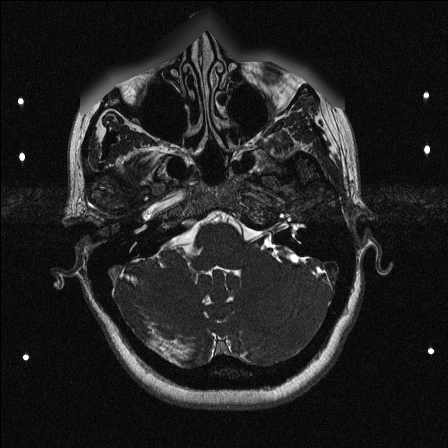
Axial MRI of the head at 1.5 T in a 48-year-old female patient, acquired for Gamma Knife radiosurgery planning. The patient's right is on the left of the image.
Slice 29 of 80, thin-slice T2-weighted CISS (1 mm spacing, numbered from below).
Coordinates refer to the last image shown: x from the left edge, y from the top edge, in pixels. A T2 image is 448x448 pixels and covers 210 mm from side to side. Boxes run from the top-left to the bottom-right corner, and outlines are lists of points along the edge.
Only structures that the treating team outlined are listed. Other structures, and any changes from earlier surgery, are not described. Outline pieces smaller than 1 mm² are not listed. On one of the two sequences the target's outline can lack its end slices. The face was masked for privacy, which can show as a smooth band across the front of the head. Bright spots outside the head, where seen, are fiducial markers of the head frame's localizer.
There is a right-sided acoustic neuroma (vestibular schwannoma), box [164, 240, 172, 247]. It measures 4.5 x 2.9 mm on this slice (longest diameter and the width at right angles to it).
Right cochlea: box [134, 224, 147, 234].
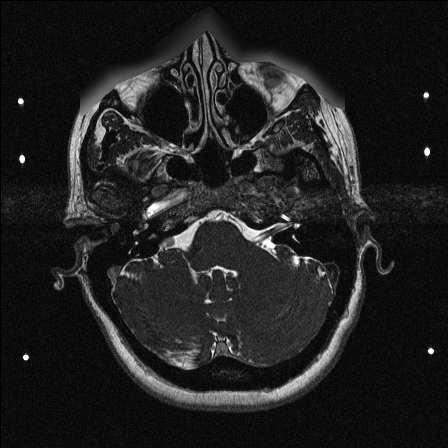
Slice 30 of 80, thin-slice T2-weighted CISS.
Tumor: box [160, 237, 174, 249]. It measures 7 x 5.4 mm on this slice (longest diameter and the width at right angles to it). Its signal is lower than that of CSF on this sequence.
Right cochlea: 2 parts, box [144, 223, 148, 229]; box [135, 230, 140, 235].
These levels pass through the lower part of the tumor, which is 9 mm tall in all.
The shortest distance from the tumor to the cochlea, over all slices, is 1.7 mm.